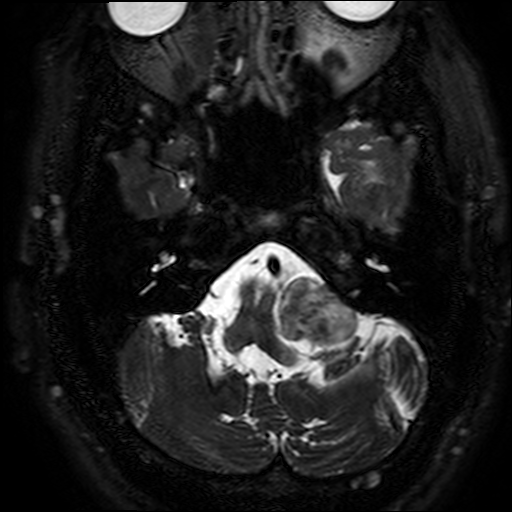
Axial MRI of the internal auditory canals at 3 T in a male patient, from routine clinical care. The patient's right is on the left of the image. The plane is angled, so extents across slices are measured along the stack.
Slice 20 of 60, T2-weighted (0.8 mm spacing, numbered from below).
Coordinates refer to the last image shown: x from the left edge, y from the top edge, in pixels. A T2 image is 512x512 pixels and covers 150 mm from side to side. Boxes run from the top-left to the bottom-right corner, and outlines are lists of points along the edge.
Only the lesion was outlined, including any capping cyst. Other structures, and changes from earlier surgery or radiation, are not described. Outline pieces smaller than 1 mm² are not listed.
There is a left-sided vestibular schwannoma, outline (288 283), (279 308), (280 333), (283 339), (304 340), (312 347), (327 348), (348 340), (356 332), (356 316), (335 294), (306 277), (295 278). On this slice it is 24 mm along its longest axis and 20 mm across. Its signal is lower than that of CSF on this sequence.
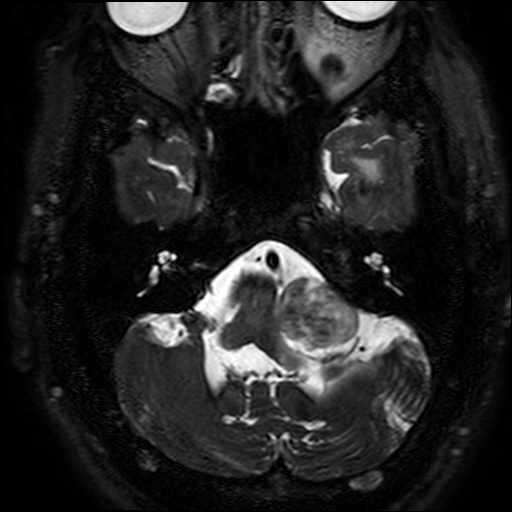
1.5 mm higher: slice 22/60.
Schwannoma, outline (291 281), (274 306), (274 321), (278 331), (286 334), (291 341), (302 343), (307 349), (336 348), (350 342), (358 331), (358 315), (354 307), (318 280), (298 277). On this slice it is 26 mm along its longest axis and 20 mm across. Compared with the bright fluid it appears gray.
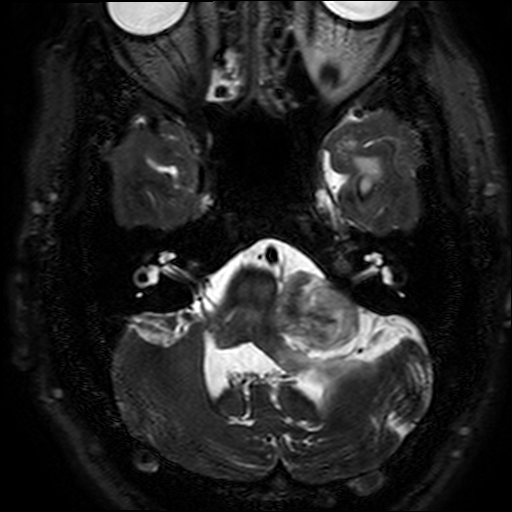
1.5 mm higher: slice 24/60.
Schwannoma, outline (296 273), (276 297), (273 310), (276 330), (314 352), (341 352), (358 338), (356 307), (332 286), (313 275). On this slice it is 27 mm along its longest axis and 19 mm across.
These levels pass through the lower part of the tumor, which is 33 mm tall in all.